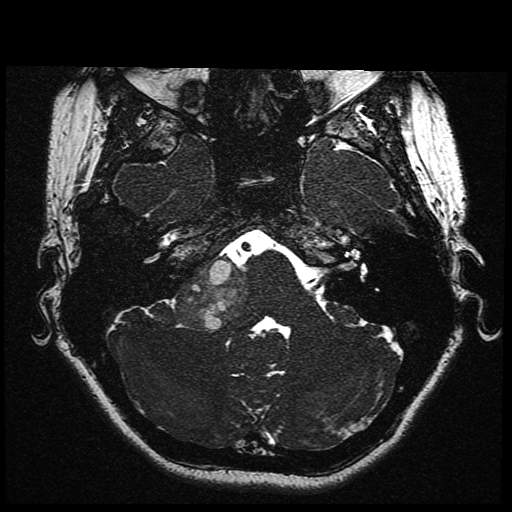
Routine clinical MRI of the inner ear region (axial, 1.5 T), female patient; right side of the patient on the left.
High-resolution T2-weighted (FIESTA) image, slice 42/96 from the bottom; slice spacing 0.4 mm.
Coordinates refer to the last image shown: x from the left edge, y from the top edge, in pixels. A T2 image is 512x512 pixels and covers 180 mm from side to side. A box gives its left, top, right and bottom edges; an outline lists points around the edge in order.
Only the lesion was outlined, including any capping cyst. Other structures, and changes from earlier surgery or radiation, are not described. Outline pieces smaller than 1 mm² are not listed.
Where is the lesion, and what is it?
Vestibular schwannoma on the right, box {"left": 174, "top": 256, "right": 249, "bottom": 331}. It measures 30 x 23 mm on this slice (longest diameter and the width at right angles to it). Its signal is lower than that of CSF on this sequence.
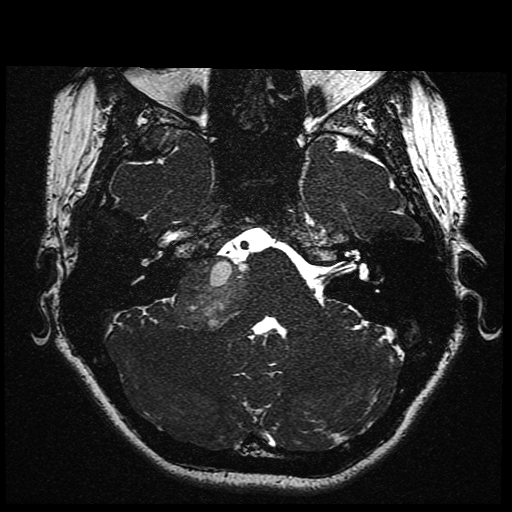
Slice 45 of 96, 1.2 mm higher.
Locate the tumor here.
Schwannoma, box {"left": 172, "top": 255, "right": 250, "bottom": 329}. It measures 32 x 25 mm on this slice (longest diameter and the width at right angles to it).
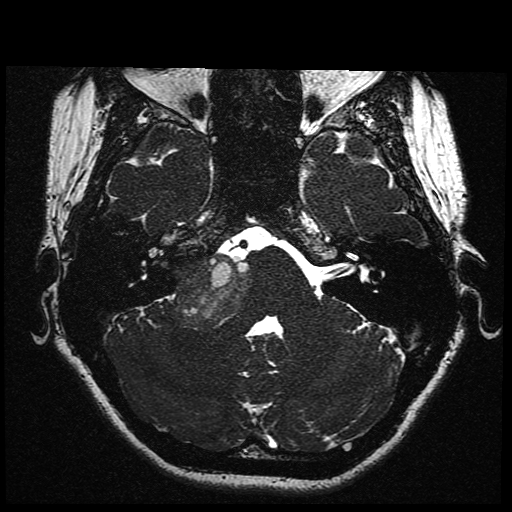
Slice 48 of 96, 1.2 mm higher.
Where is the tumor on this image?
Schwannoma, box {"left": 171, "top": 254, "right": 252, "bottom": 330}. It measures 34 x 29 mm on this slice (longest diameter and the width at right angles to it).
These levels pass through the middle part of a right vestibular schwannoma that spans 33 mm from bottom to top.